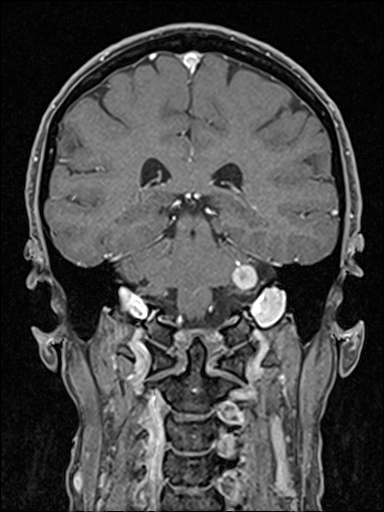
Routine MRI of the internal auditory meatuses and cerebellopontine angles, coronal plane, 1.5 T, female patient. The patient's left is on the viewer's right.
Post-gadolinium T1-weighted, slice 28 of 36 (counted from the front, 0.9 mm apart).
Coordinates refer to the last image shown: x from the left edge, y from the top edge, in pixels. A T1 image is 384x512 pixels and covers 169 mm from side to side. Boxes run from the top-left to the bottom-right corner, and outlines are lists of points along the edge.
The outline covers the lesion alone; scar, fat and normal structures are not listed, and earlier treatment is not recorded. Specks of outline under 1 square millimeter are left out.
Vestibular schwannoma on the left, outline [234, 268], [234, 271], [231, 274], [232, 281], [235, 283], [236, 287], [238, 287], [240, 291], [248, 291], [256, 287], [258, 282], [257, 271], [253, 268], [253, 266], [242, 265], [241, 267]. Longest in-plane diameter 13 mm, perpendicular width 12 mm. It enhances and is brighter than brain.
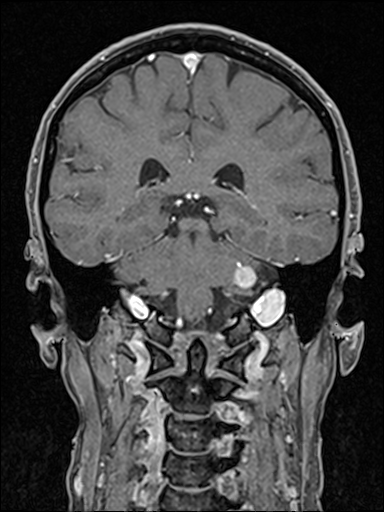
Slice 29 of 36, 0.9 mm further back.
The tumor on this image: outline [250, 266], [239, 268], [233, 274], [233, 280], [236, 282], [236, 287], [240, 287], [241, 290], [247, 290], [251, 287], [255, 287], [258, 278], [256, 276], [256, 272], [254, 269], [250, 268]. Longest in-plane diameter 11 mm, perpendicular width 11 mm. Enhancement is strong and mostly uniform.
These levels pass through the back part of a left vestibular schwannoma that spans 16 mm from front to back.